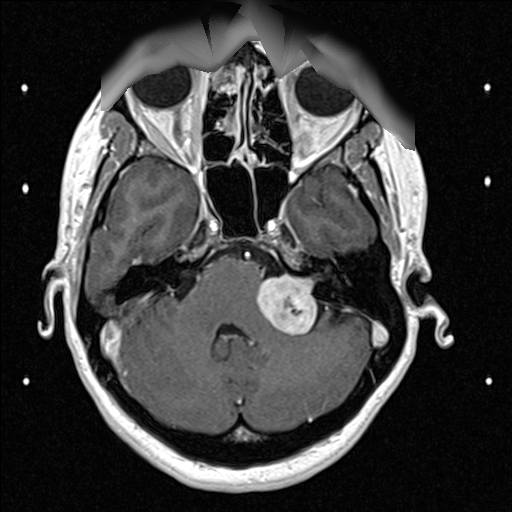
Axial MRI of the head at 1.5 T in a 48-year-old woman, acquired for Gamma Knife radiosurgery planning. The patient's right is on the left of the image.
Contrast-enhanced T1-weighted 3D gradient-echo, slice 43 of 120 (counted upward, 1.5 mm apart).
Findings:
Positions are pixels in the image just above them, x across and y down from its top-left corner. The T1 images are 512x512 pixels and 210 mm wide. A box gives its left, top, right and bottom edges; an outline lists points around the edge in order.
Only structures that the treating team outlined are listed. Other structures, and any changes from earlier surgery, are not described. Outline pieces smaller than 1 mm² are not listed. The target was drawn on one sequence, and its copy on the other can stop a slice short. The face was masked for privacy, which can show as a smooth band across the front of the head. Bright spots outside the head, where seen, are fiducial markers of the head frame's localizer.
Acoustic neuroma (vestibular schwannoma) on the left, box {"left": 256, "top": 277, "right": 317, "bottom": 335}. Longest in-plane diameter 28 mm, perpendicular width 25 mm. It enhances and is brighter than brain.
The left cochlea: box {"left": 322, "top": 263, "right": 333, "bottom": 272}.
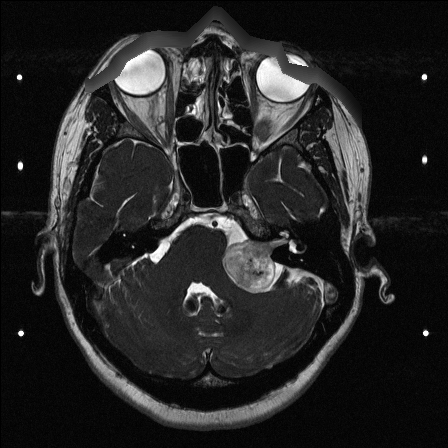
Nearly the same level, CISS, slice 40/80.
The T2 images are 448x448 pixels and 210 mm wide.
Tumor: box {"left": 223, "top": 242, "right": 275, "bottom": 293}. Longest in-plane diameter 27 mm, perpendicular width 25 mm.
The left cochlea: box {"left": 280, "top": 231, "right": 289, "bottom": 238}.
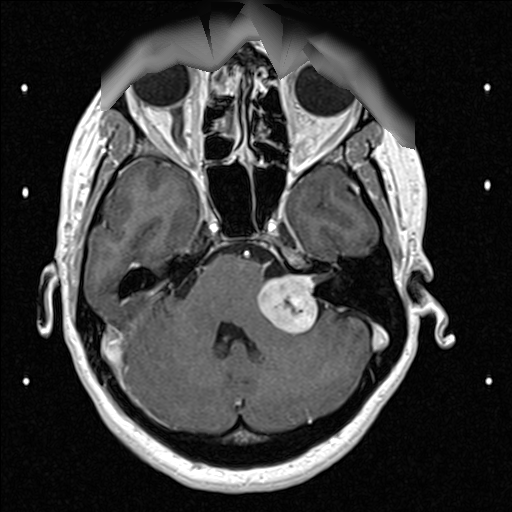
Contrast-enhanced T1-weighted 3D gradient-echo, one slice higher (44/120).
Tumor: box {"left": 258, "top": 275, "right": 318, "bottom": 334}. Longest in-plane diameter 26 mm, perpendicular width 25 mm. It enhances and is brighter than brain.
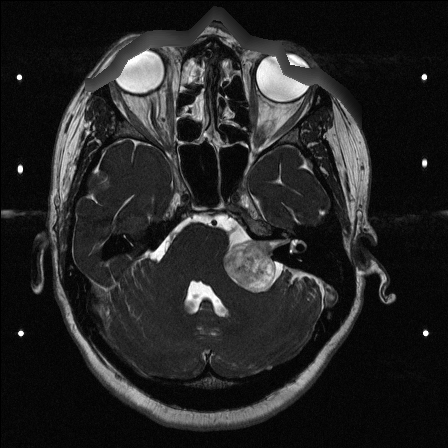
Nearly the same level, CISS, slice 41/80.
Tumor: box {"left": 224, "top": 241, "right": 276, "bottom": 292}. Longest in-plane diameter 26 mm, perpendicular width 24 mm.
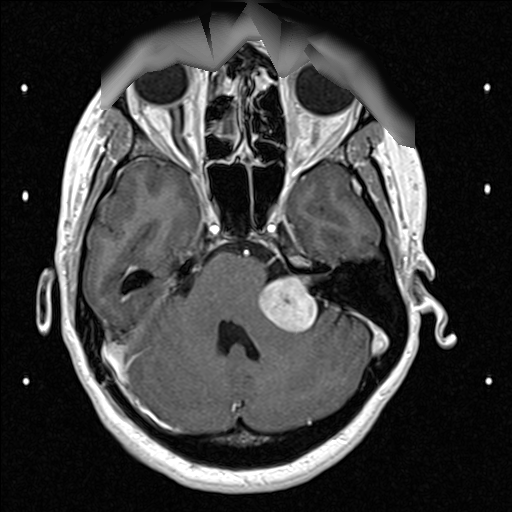
Contrast-enhanced T1-weighted 3D gradient-echo, one slice higher (45/120).
Tumor: box {"left": 259, "top": 277, "right": 318, "bottom": 332}. Longest in-plane diameter 25 mm, perpendicular width 21 mm. It enhances strongly and fairly evenly.
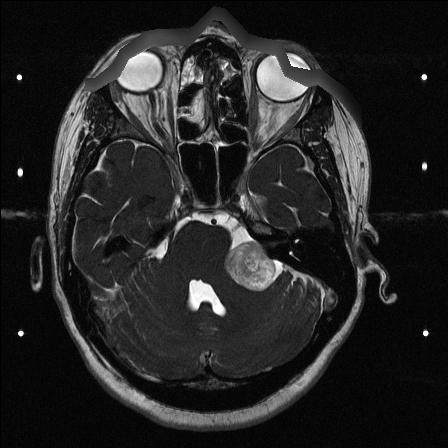
Nearly the same level, CISS, slice 42/80.
Tumor: box {"left": 226, "top": 243, "right": 276, "bottom": 290}. Longest in-plane diameter 24 mm, perpendicular width 21 mm.
Impression:
These levels pass through the middle part of a left acoustic neuroma (vestibular schwannoma) that spans 26 mm from bottom to top.
At their closest over all slices, the outlines of the tumor and the cochlea are 6.2 mm apart.